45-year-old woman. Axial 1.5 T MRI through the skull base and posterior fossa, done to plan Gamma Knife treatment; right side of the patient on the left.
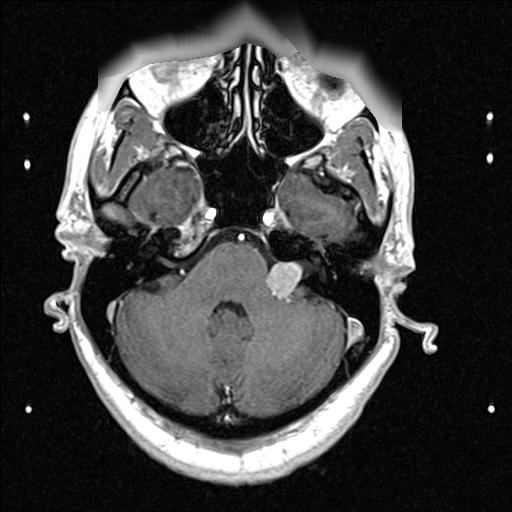
Contrast-enhanced T1-weighted 3D gradient-echo image, slice 33/120 from the bottom; slice spacing 1.5 mm.
FINDINGS:
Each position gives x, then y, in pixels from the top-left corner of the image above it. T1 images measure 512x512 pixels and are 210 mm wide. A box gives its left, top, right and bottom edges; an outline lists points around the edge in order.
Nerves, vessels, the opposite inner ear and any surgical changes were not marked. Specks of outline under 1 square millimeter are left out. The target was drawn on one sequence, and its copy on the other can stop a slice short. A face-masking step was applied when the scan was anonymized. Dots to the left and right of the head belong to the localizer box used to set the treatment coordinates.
On the patient's left side there is a vestibular schwannoma: outline (272,292), (269,287), (267,278), (274,265), (279,262), (294,263), (300,266), (302,269), (301,278), (290,294), (279,295). On this slice it is 16 mm along its longest axis and 13 mm across. Enhancement is strong and mostly uniform.
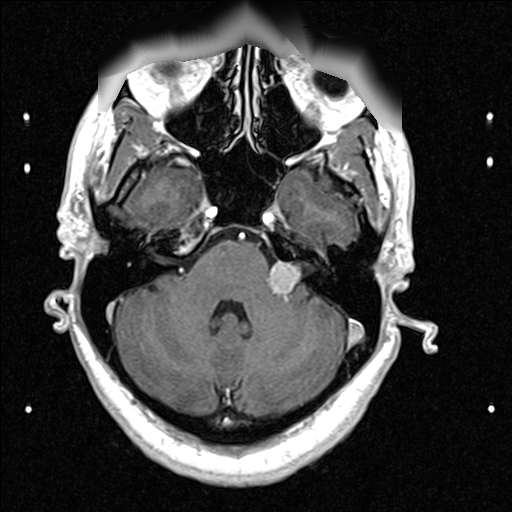
Next slice up, contrast-enhanced T1-weighted 3D gradient-echo (34 of 120).
Tumor: outline (278,262), (288,263), (299,268), (300,270), (300,276), (298,282), (291,291), (287,294), (277,294), (270,286), (268,281), (270,272), (273,267). On this slice it is 14 mm along its longest axis and 13 mm across. Enhancement is strong and mostly uniform.
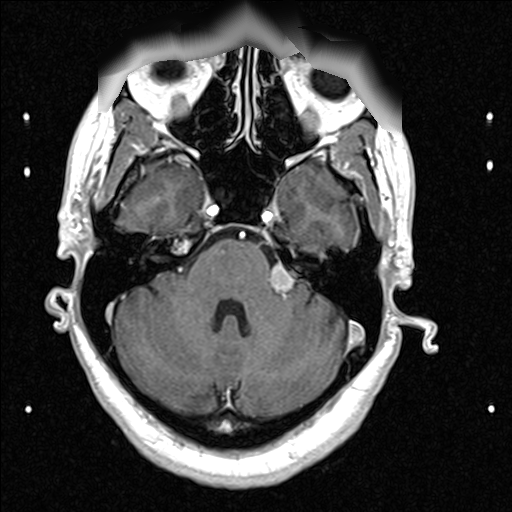
Next slice up, contrast-enhanced T1-weighted 3D gradient-echo (35 of 120).
Tumor: outline (285,293), (275,289), (271,285), (270,278), (271,272), (274,267), (279,263), (281,263), (284,269), (295,280), (292,289). On this slice it is 13 mm along its longest axis and 10 mm across. The lesion enhances fairly homogeneously.
Impression:
These levels pass through the middle part of a left vestibular schwannoma that spans 14 mm from bottom to top.